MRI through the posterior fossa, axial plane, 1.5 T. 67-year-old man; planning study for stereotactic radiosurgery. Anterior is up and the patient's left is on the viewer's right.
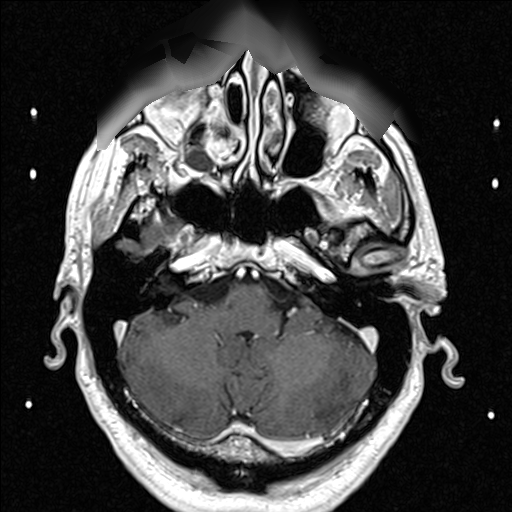
T1-weighted with contrast image, slice 32/120 from the bottom; slice spacing 1.5 mm.
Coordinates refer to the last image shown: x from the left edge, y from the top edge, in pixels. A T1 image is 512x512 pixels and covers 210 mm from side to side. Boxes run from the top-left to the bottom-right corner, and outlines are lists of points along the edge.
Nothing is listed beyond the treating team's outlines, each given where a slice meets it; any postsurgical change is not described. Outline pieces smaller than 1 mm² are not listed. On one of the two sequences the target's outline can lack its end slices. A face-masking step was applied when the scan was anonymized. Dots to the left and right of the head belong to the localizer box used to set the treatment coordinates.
Left cochlea: box {"left": 332, "top": 287, "right": 337, "bottom": 291}.
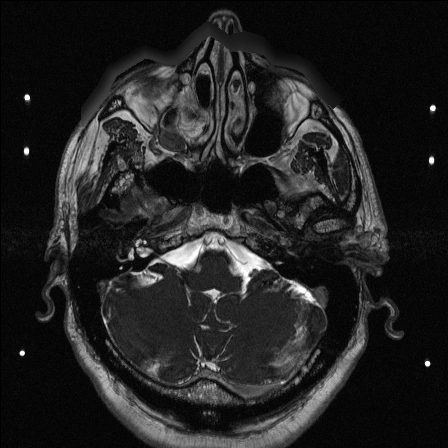
CISS image at about the same level (slice 23 of 80).
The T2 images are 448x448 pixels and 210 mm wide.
Left cochlea: box {"left": 288, "top": 252, "right": 293, "bottom": 255}.
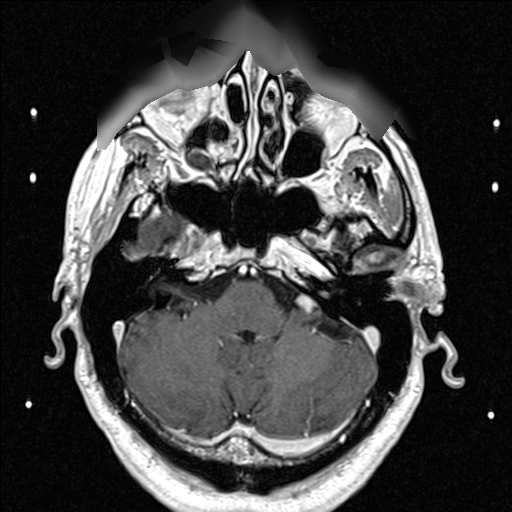
T1-weighted with contrast, one slice higher (33/120).
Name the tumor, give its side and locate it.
Left vestibular schwannoma: 2 parts, box {"left": 296, "top": 294, "right": 315, "bottom": 314}; box {"left": 322, "top": 292, "right": 327, "bottom": 296}. The lesion enhances. This is the lowest slice with a tumor outline.
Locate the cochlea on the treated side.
Left cochlea: box {"left": 329, "top": 283, "right": 343, "bottom": 294}.
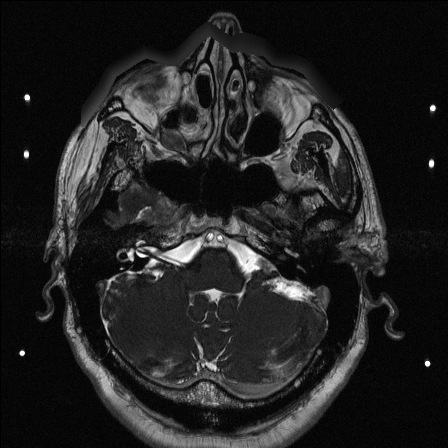
CISS image at about the same level (slice 24 of 80).
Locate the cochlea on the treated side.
Left cochlea: box {"left": 285, "top": 248, "right": 299, "bottom": 257}.
These levels pass through the lower part of a left vestibular schwannoma that spans 12 mm from bottom to top.
Over all slices, the tumor's outline comes within 1 mm of the cochlea's.